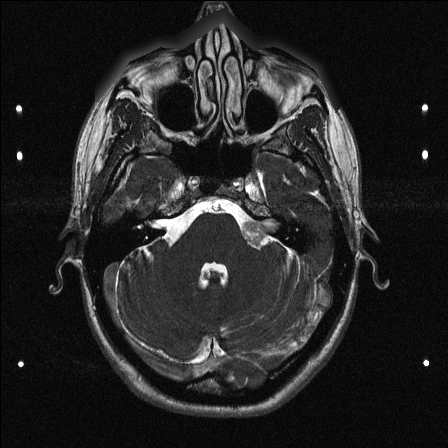
Stereotactic planning MRI (1.5 T), axial, 33-year-old female patient. Standard radiological display.
Slice 21 of 80, thin-slice T2-weighted CISS (1.5 mm spacing, numbered from below).
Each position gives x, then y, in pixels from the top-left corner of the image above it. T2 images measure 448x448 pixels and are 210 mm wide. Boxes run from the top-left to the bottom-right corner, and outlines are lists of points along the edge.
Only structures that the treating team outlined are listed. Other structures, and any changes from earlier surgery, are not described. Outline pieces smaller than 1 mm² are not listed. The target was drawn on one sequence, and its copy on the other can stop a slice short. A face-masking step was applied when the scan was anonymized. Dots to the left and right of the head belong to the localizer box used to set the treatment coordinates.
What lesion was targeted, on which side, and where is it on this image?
On the patient's left side there is an acoustic neuroma (vestibular schwannoma): outline (272,227), (272,231), (269,232), (268,241), (263,246), (252,244), (246,241), (241,233), (245,224), (251,220), (266,221), (270,223). Longest in-plane diameter 15 mm, perpendicular width 13 mm.
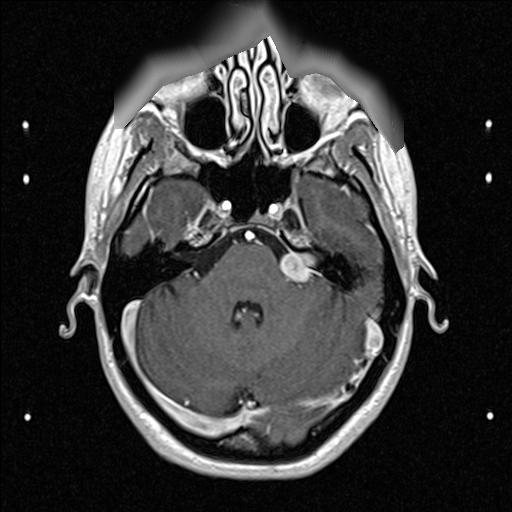
The matching contrast-enhanced T1-weighted 3D gradient-echo slice (37 of 120).
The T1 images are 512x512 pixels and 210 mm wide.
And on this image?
Tumor: outline (279,267), (281,260), (284,256), (290,253), (307,254), (312,256), (315,261), (314,264), (310,266), (309,276), (304,282), (292,280), (285,276). Longest in-plane diameter 15 mm, perpendicular width 13 mm. It enhances strongly and fairly evenly.
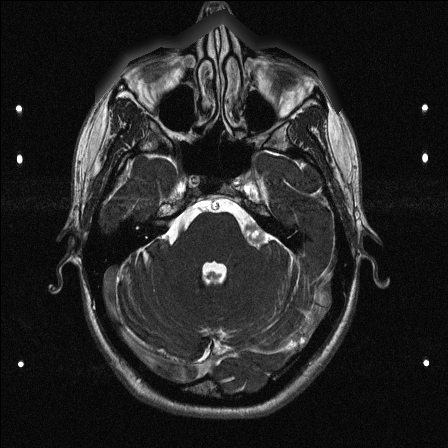
Thin-slice T2-weighted CISS, one slice higher (22/80).
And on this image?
Tumor: outline (261,243), (251,242), (246,238), (243,234), (244,227), (250,221), (256,222), (264,230), (265,233), (265,239). Longest in-plane diameter 11 mm, perpendicular width 9.4 mm.
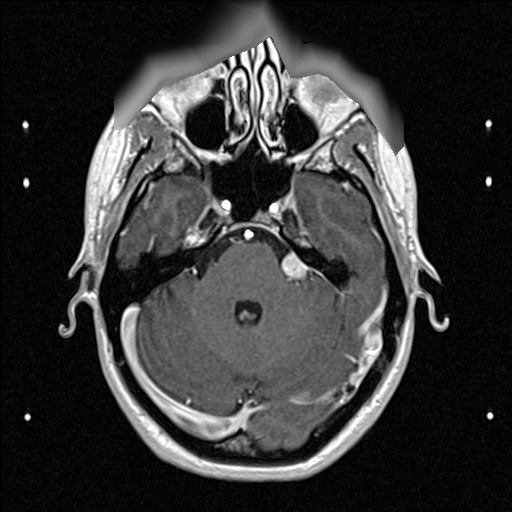
The matching contrast-enhanced T1-weighted 3D gradient-echo slice (38 of 120).
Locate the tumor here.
Tumor: outline (306,274), (301,278), (291,278), (284,273), (282,268), (282,263), (284,258), (290,253), (296,255), (305,264), (306,267). Longest in-plane diameter 11 mm, perpendicular width 9.2 mm. The lesion enhances fairly homogeneously.
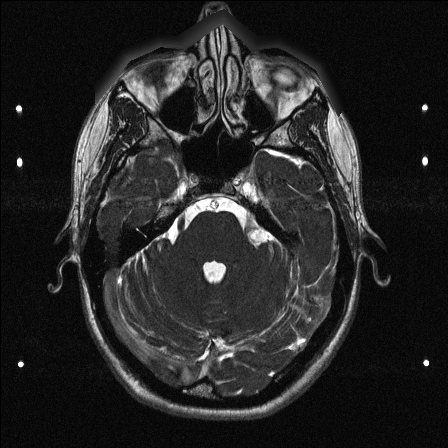
Thin-slice T2-weighted CISS, one slice higher (23/80).
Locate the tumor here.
Tumor: outline (263,240), (257,242), (251,241), (248,238), (245,232), (246,227), (250,225), (261,228), (265,231). Longest in-plane diameter 9.9 mm, perpendicular width 7.9 mm.
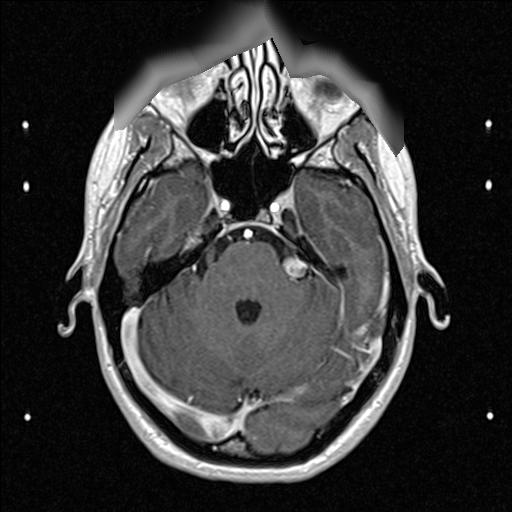
The matching contrast-enhanced T1-weighted 3D gradient-echo slice (39 of 120).
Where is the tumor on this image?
Tumor: outline (304,275), (297,278), (290,276), (287,273), (283,266), (285,261), (289,258), (302,262), (306,265). Longest in-plane diameter 9.8 mm, perpendicular width 7.9 mm. It is bright after contrast.
These levels pass through the upper part of the tumor, which is 15 mm tall in all.